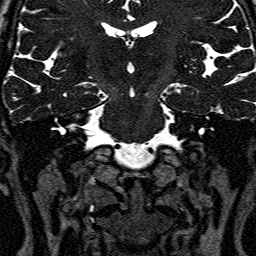
Routine MRI of the internal auditory meatuses and cerebellopontine angles, coronal plane, 1 T, woman. The patient's left is on the viewer's right.
Thin-slice T2-weighted, slice 15 of 30 (counted from the front, 0.7 mm apart).
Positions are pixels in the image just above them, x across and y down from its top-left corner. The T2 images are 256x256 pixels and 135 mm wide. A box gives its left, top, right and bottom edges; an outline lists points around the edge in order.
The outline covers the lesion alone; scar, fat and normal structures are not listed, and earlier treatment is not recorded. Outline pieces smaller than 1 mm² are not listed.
Vestibular schwannoma on the left, box [169, 123, 190, 135]. It measures 11 x 6.4 mm on this slice (longest diameter and the width at right angles to it). Its signal is lower than that of CSF on this sequence.
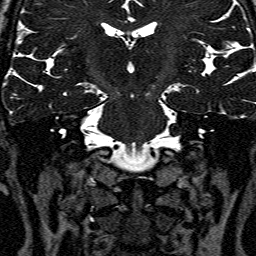
1.4 mm further back: slice 17/30.
Tumor: box [169, 123, 188, 136]. It measures 10 x 7.4 mm on this slice (longest diameter and the width at right angles to it). Compared with the bright fluid it appears gray.
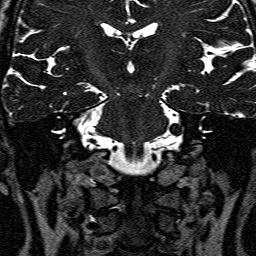
1.4 mm further back: slice 19/30.
Tumor: box [169, 123, 185, 135]. It measures 8.4 x 6.6 mm on this slice (longest diameter and the width at right angles to it).
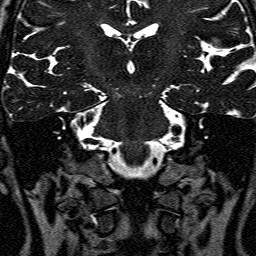
1.4 mm further back: slice 21/30.
Tumor: box [171, 126, 182, 134]. It measures 5.9 x 4.8 mm on this slice (longest diameter and the width at right angles to it).
These levels pass through the back part of a left vestibular schwannoma that spans 9.8 mm from front to back.